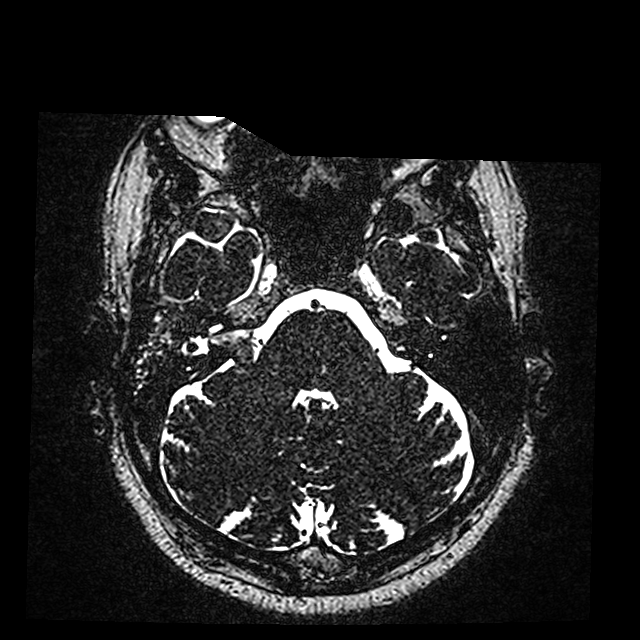
Routine MRI of the internal auditory meatuses and cerebellopontine angles, axial plane, 1.5 T, male patient. The patient's left is on the viewer's right.
T2-weighted 3D SPACE, slice 34 of 72 (counted upward, 0.6 mm apart).
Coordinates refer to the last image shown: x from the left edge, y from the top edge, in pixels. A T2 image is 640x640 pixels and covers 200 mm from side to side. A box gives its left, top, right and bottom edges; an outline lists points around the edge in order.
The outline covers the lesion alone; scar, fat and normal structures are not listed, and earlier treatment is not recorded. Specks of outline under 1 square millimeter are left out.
On the patient's right side there is a vestibular schwannoma: box left=225, top=337, right=253, bottom=368. On this slice it is 11 mm along its longest axis and 9 mm across. Compared with the bright fluid it appears gray.
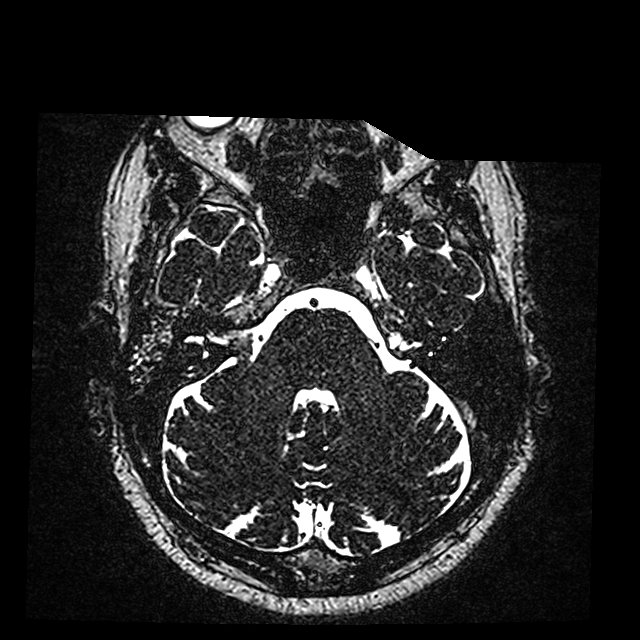
Slice 36 of 72, 1.2 mm higher.
Schwannoma, box left=227, top=337, right=252, bottom=363. On this slice it is 9 mm along its longest axis and 8.2 mm across.
These levels pass through the upper part of the tumor, which is 8.4 mm tall in all.